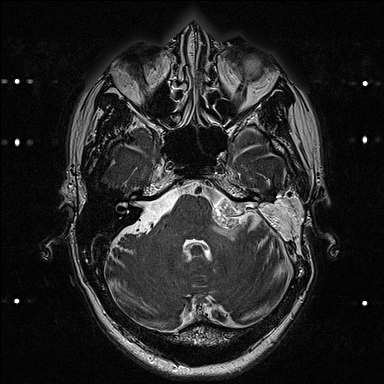
Stereotactic planning MRI (1.5 T), axial, 65-year-old woman. Standard radiological display.
High-resolution T2-weighted image, slice 16/40 from the bottom; slice spacing 1.5 mm.
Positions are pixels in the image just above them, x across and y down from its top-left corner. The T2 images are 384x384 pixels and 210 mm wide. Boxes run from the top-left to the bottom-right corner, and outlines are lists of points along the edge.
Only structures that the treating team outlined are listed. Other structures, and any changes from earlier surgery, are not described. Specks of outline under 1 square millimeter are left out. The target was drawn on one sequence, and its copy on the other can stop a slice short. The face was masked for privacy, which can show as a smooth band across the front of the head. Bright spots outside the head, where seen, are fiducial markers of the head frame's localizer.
Left acoustic neuroma (vestibular schwannoma): box (x1=211 y1=197 x2=247 y2=229). Longest in-plane diameter 20 mm, perpendicular width 18 mm.
This level passes through the middle part of the tumor, which is 24 mm tall in all.